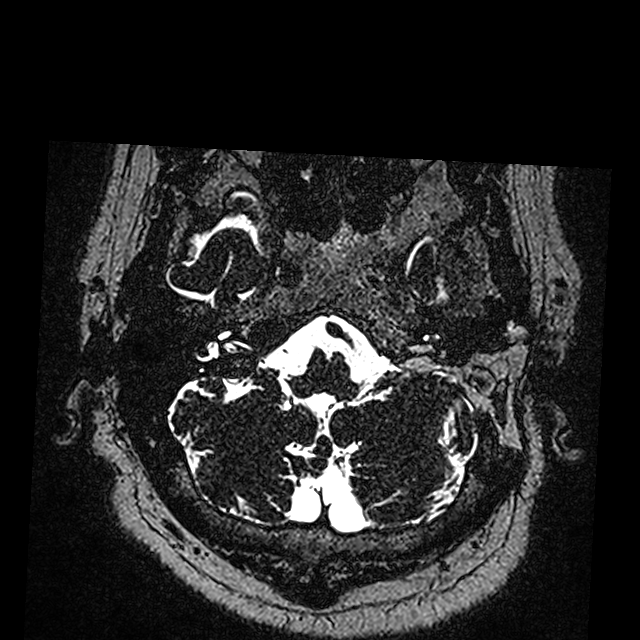
Axial 1.5 T MRI through the temporal bones and posterior fossa of a man; standard radiological display. The plane is angled, so extents across slices are measured along the stack.
Slice 34 of 72, heavily T2-weighted (0.6 mm spacing, numbered from below).
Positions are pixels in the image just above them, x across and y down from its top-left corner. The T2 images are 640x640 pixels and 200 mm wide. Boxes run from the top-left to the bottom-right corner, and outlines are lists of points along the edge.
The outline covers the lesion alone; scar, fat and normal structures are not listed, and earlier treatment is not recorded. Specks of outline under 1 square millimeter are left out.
On the patient's left side there is a vestibular schwannoma: box {"left": 393, "top": 349, "right": 412, "bottom": 364}. On this slice it is 7 mm along its longest axis and 3.9 mm across. This is the lowest slice with a tumor outline.
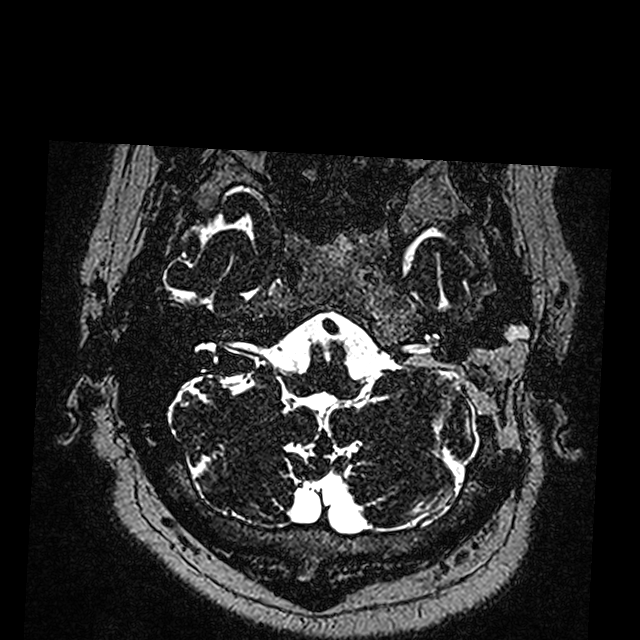
Slice 36 of 72, 1.2 mm higher.
Tumor: box {"left": 394, "top": 350, "right": 411, "bottom": 364}. On this slice it is 5.8 mm along its longest axis and 4.6 mm across.
These levels pass through the middle part of a left vestibular schwannoma that spans 2.4 mm from bottom to top.